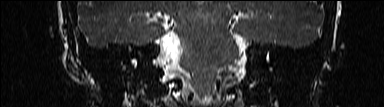
Stereotactic planning MRI (1.5 T), 39-year-old woman, reformatted in the coronal plane from axial slices. Superior is up; the patient's left is on the viewer's right.
Thin-slice T2-weighted TSE, coronal plane 1 of 3, front to back.
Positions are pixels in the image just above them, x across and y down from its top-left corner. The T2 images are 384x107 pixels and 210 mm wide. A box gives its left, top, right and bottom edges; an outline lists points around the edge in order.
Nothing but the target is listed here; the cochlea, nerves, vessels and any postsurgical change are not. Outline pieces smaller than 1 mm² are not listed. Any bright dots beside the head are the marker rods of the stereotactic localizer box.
Vestibular schwannoma (acoustic neuroma) on the right, box {"left": 153, "top": 33, "right": 183, "bottom": 69}. Transverse 16 mm, craniocaudal 20 mm in this plane.
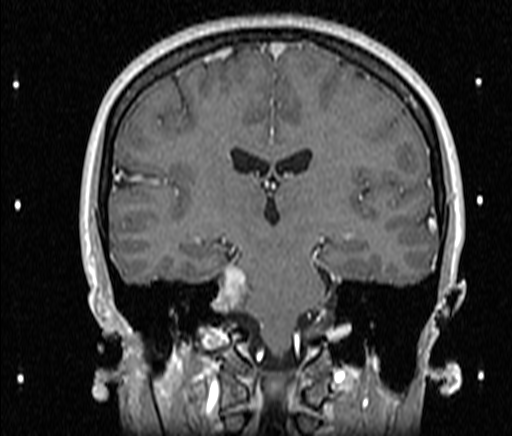
The same plane, T1-weighted with contrast.
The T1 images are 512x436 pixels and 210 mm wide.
Tumor: box {"left": 211, "top": 265, "right": 250, "bottom": 313}. Transverse 16 mm, craniocaudal 20 mm in this plane. Enhancement is heterogeneous, with some poorly enhancing parts.
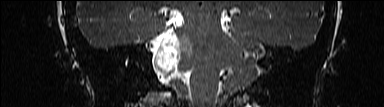
Thin-slice T2-weighted TSE, coronal plane 2 of 3, front to back.
Tumor: box {"left": 155, "top": 33, "right": 180, "bottom": 80}. Transverse 14 mm, craniocaudal 26 mm in this plane.
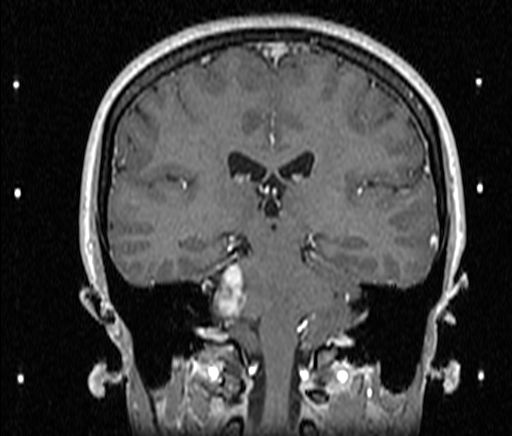
The same plane, T1-weighted with contrast.
Tumor: box {"left": 213, "top": 266, "right": 246, "bottom": 328}. Transverse 14 mm, craniocaudal 25 mm in this plane.
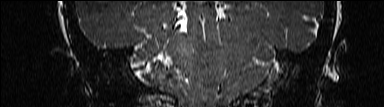
Thin-slice T2-weighted TSE, coronal plane 3 of 3, front to back.
Tumor: box {"left": 161, "top": 55, "right": 173, "bottom": 71}. Transverse 6.6 mm, craniocaudal 8.8 mm in this plane.
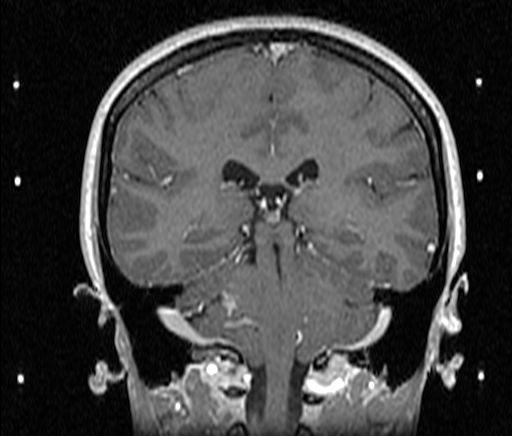
The same plane, T1-weighted with contrast.
Tumor: box {"left": 221, "top": 294, "right": 237, "bottom": 316}. Transverse 6.6 mm, craniocaudal 9 mm in this plane. It is bright after contrast.
Overall extent on T1: 17 mm transverse, 21 mm anteroposterior, 27 mm craniocaudal. Volume 3.3 cm³.